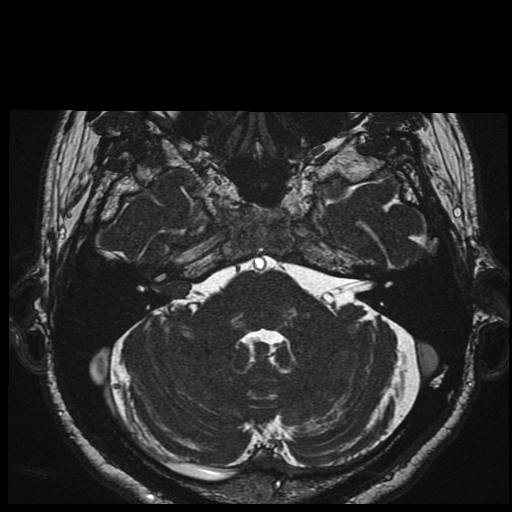
Axial 1.5 T MRI through the temporal bones and posterior fossa of a male patient; standard radiological display.
High-resolution T2-weighted (FIESTA) image, slice 40/64 from the bottom; slice spacing 0.5 mm.
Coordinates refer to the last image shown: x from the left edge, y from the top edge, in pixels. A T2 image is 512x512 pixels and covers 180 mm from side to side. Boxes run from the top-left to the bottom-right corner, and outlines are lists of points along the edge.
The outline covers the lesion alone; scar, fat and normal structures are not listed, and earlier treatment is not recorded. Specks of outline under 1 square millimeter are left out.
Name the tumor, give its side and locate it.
On the patient's right side there is a vestibular schwannoma: box x1=160, y1=281, x2=190, y2=298. Longest in-plane diameter 11 mm, perpendicular width 6.5 mm. Compared with the bright fluid it appears gray.
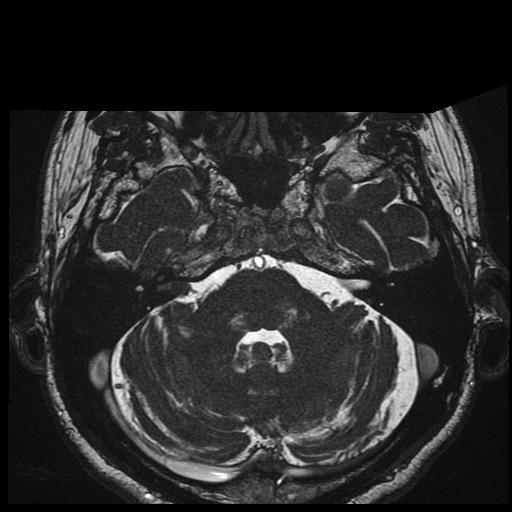
Slice 42 of 64.
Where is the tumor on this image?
The tumor on this image: box x1=172, y1=281, x2=191, y2=295. Longest in-plane diameter 7.1 mm, perpendicular width 5.5 mm.
These levels pass through the upper part of the tumor, which is 5.5 mm tall in all.